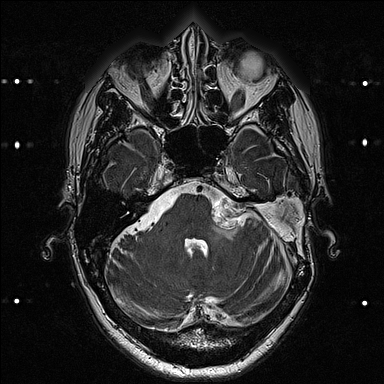
MRI through the posterior fossa, axial plane, 1.5 T. 65-year-old female patient; planning study for stereotactic radiosurgery. Anterior is up and the patient's left is on the viewer's right.
High-resolution T2-weighted image, slice 17/40 from the bottom; slice spacing 1.5 mm.
FINDINGS:
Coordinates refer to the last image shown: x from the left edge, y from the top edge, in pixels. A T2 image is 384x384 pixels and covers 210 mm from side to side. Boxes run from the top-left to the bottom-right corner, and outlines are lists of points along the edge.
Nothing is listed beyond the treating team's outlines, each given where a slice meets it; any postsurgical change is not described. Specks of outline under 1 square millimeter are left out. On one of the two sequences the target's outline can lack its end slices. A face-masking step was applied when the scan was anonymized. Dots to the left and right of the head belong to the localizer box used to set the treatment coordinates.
There is a left-sided vestibular schwannoma, box (x1=211 y1=197 x2=246 y2=229). It measures 20 x 18 mm on this slice (longest diameter and the width at right angles to it).
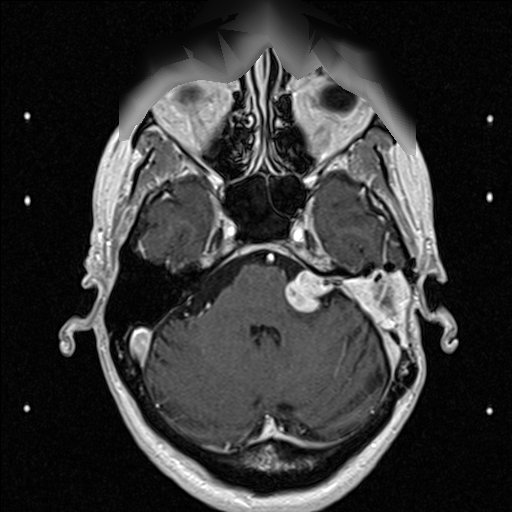
The matching contrast-enhanced T1-weighted 3D gradient-echo slice (39 of 120).
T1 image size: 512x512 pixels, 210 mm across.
Tumor: box (x1=285 y1=270 x2=333 y2=312). It measures 20 x 18 mm on this slice (longest diameter and the width at right angles to it). The lesion enhances.
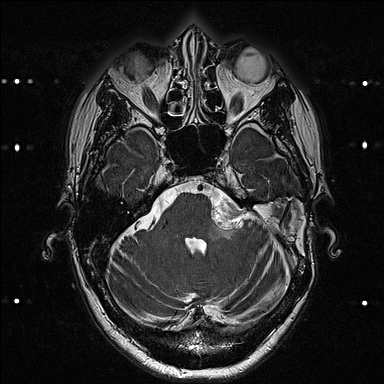
Slice 18 of 40, high-resolution T2-weighted.
Tumor: box (x1=211 y1=198 x2=242 y2=230). It measures 17 x 17 mm on this slice (longest diameter and the width at right angles to it).
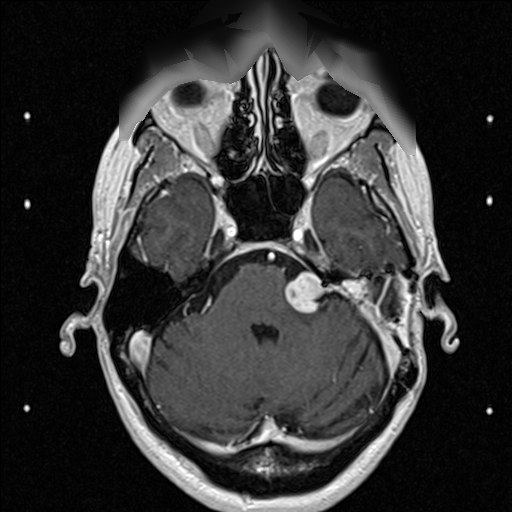
The matching contrast-enhanced T1-weighted 3D gradient-echo slice (40 of 120).
Tumor: box (x1=285 y1=272 x2=328 y2=313). It measures 18 x 17 mm on this slice (longest diameter and the width at right angles to it). It enhances and is brighter than brain.
Summary:
The tumor is at its widest on T1 slice 39: 20 x 18 mm. Over all slices it is 24 mm tall, with a volume of 3.3 cm³.